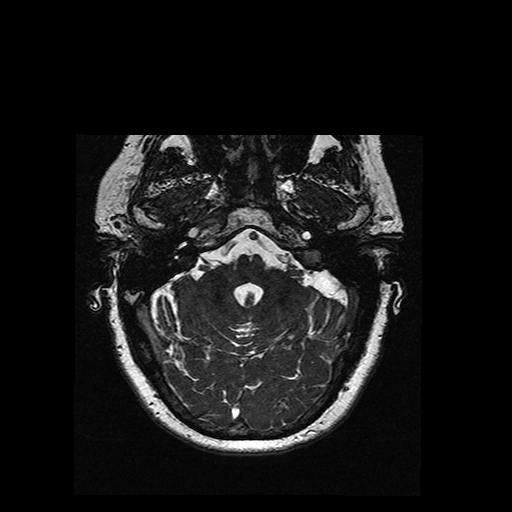
Routine clinical MRI of the inner ear region (axial, 1.5 T), woman; right side of the patient on the left.
FIESTA, slice 59 of 144 (counted upward, 0.4 mm apart).
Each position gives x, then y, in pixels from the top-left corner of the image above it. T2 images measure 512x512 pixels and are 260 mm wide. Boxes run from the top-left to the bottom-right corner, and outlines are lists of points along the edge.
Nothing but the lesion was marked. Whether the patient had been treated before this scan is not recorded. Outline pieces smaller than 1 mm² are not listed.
There is a left-sided vestibular schwannoma, box x1=289, y1=257, x2=292, y2=263. On this slice it is 3 mm along its longest axis and 1.8 mm across. The tumor's outline begins on this slice and continues upward.
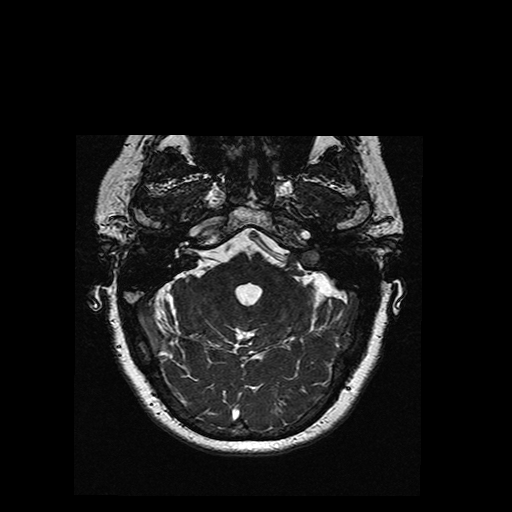
Slice 62 of 144.
The tumor on this image: box x1=287, y1=255, x2=296, y2=265. On this slice it is 6.7 mm along its longest axis and 5.3 mm across.
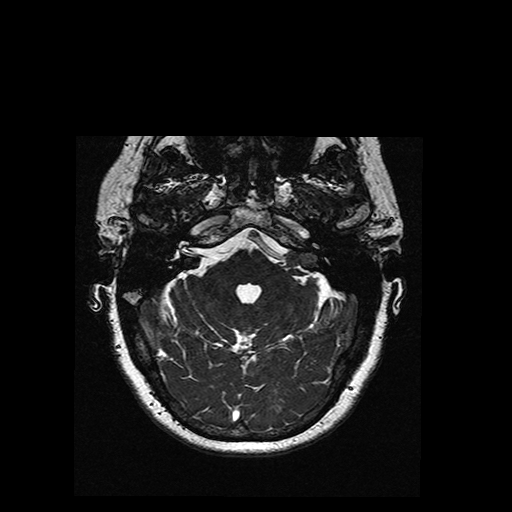
Slice 65 of 144.
The tumor on this image: outline (x=286, y=252), (x=286, y=264), (x=287, y=264), (x=287, y=266), (x=298, y=266), (x=299, y=262), (x=300, y=262), (x=300, y=253), (x=298, y=251), (x=288, y=251), (x=288, y=252). On this slice it is 9.4 mm along its longest axis and 9.1 mm across. Its signal is lower than that of CSF on this sequence.
These levels pass through the lower part of the tumor, which is 9.6 mm tall in all.